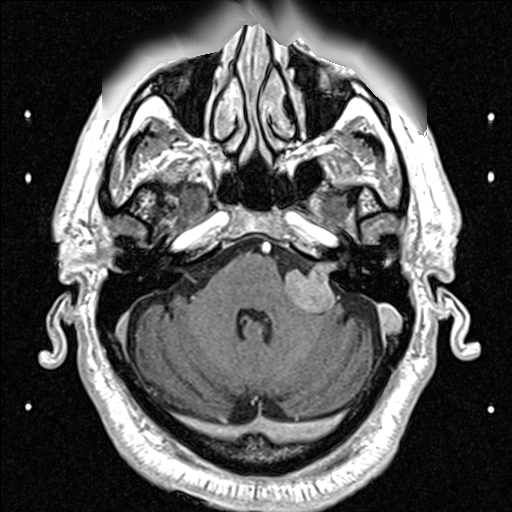
MRI through the posterior fossa, axial plane, 1.5 T. 69-year-old male patient; planning study for stereotactic radiosurgery. Anterior is up and the patient's left is on the viewer's right.
T1-weighted with contrast image, slice 32/120 from the bottom; slice spacing 1.5 mm.
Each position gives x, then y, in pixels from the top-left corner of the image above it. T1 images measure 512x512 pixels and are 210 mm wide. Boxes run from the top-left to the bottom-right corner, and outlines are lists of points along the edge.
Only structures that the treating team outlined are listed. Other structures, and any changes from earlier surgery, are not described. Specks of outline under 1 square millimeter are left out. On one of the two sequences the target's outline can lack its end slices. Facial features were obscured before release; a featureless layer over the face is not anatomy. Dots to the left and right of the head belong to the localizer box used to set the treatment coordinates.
Left vestibular schwannoma: box [286, 262, 336, 312]. Longest in-plane diameter 27 mm, perpendicular width 22 mm. It enhances strongly and fairly evenly.
Left cochlea: box [336, 251, 351, 263].
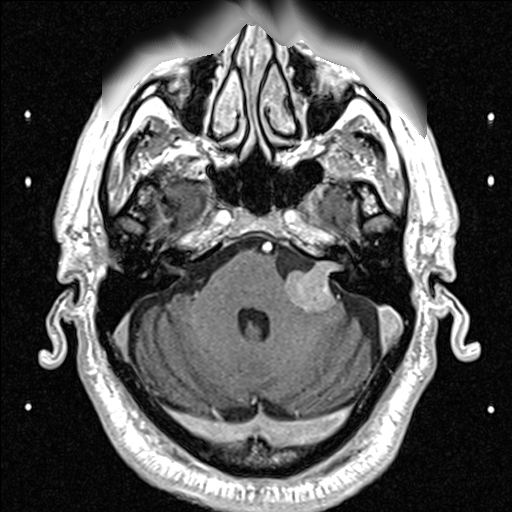
Next slice up, T1-weighted with contrast (33 of 120).
The tumor on this image: box [285, 262, 338, 313]. Longest in-plane diameter 24 mm, perpendicular width 22 mm.
Left cochlea: box [337, 252, 350, 263].
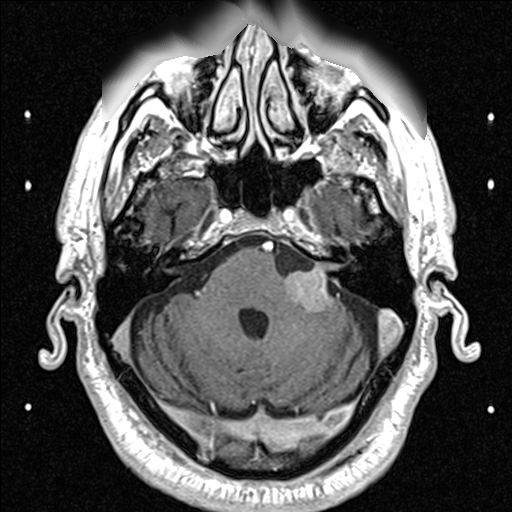
Next slice up, T1-weighted with contrast (34 of 120).
The tumor on this image: box [285, 262, 330, 312]. Longest in-plane diameter 21 mm, perpendicular width 19 mm.
Left cochlea: box [338, 255, 348, 262].
The tumor is at its widest on T1 slice 32: 27 x 22 mm. Over all slices it is 18 mm tall, with a volume of 3.3 cm³.
The shortest distance from the tumor to the cochlea, over all slices, is 2.3 mm.